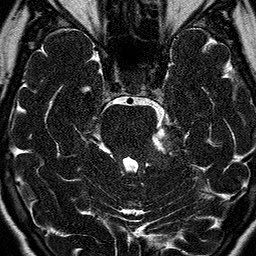
Routine clinical MRI of the inner ear region (axial, 1.5 T), female patient; right side of the patient on the left.
T2-weighted 3D DRIVE image, slice 31/40 from the bottom; slice spacing 0.7 mm.
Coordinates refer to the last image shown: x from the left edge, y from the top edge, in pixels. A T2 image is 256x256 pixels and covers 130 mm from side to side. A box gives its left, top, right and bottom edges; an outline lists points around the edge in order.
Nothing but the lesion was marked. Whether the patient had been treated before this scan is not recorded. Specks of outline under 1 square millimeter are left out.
On the patient's left side there is a vestibular schwannoma: box [152, 126, 184, 157]. It measures 18 x 17 mm on this slice (longest diameter and the width at right angles to it).
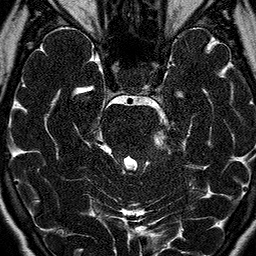
1.4 mm higher: slice 33/40.
The tumor on this image: box [154, 126, 181, 155]. It measures 15 x 14 mm on this slice (longest diameter and the width at right angles to it). Its signal is lower than that of CSF on this sequence.
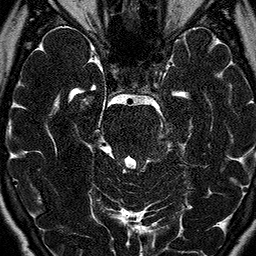
1.4 mm higher: slice 35/40.
The tumor on this image: box [157, 127, 177, 144]. It measures 12 x 9.6 mm on this slice (longest diameter and the width at right angles to it). This slice clips the upper edge of the tumor.
These levels pass through the upper part of a left vestibular schwannoma that spans 21 mm from bottom to top.